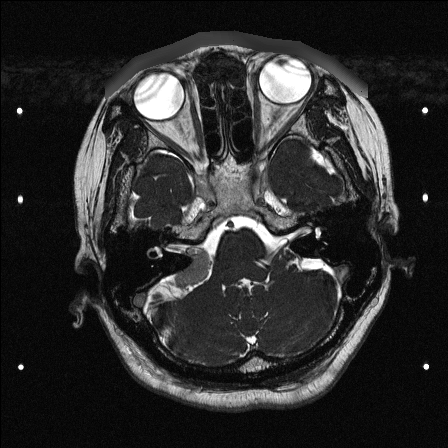
Stereotactic planning MRI (1.5 T), axial, 62-year-old woman. Standard radiological display.
Slice 33 of 80, high-resolution T2-weighted (CISS) (1.5 mm spacing, numbered from below).
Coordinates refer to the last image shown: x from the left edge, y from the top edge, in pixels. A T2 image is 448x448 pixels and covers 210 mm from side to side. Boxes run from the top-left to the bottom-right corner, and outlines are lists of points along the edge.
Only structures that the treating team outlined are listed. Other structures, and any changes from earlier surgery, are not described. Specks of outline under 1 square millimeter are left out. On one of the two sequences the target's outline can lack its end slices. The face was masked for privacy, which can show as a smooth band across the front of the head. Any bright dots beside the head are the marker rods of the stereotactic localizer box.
Acoustic neuroma (vestibular schwannoma) on the right, outline (201,247), (206,251), (209,255), (210,268), (208,274), (202,282), (190,287), (179,287), (177,283), (176,276), (179,272), (188,266), (189,264), (191,262), (185,253), (185,250), (188,247). On this slice it is 21 mm along its longest axis and 15 mm across. It is darker than the cerebrospinal fluid.
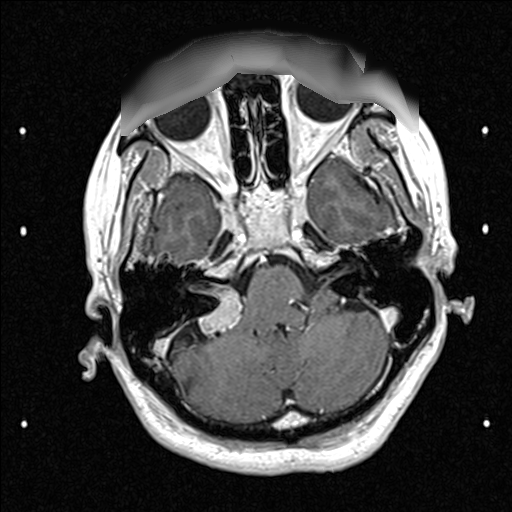
Nearly the same level, contrast-enhanced T1-weighted, slice 35/120.
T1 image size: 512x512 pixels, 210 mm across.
Tumor: outline (229,286), (236,291), (239,297), (240,310), (236,322), (231,326), (215,333), (205,333), (202,327), (201,321), (218,305), (217,300), (212,295), (212,290), (217,287). On this slice it is 22 mm along its longest axis and 14 mm across. It is bright after contrast.
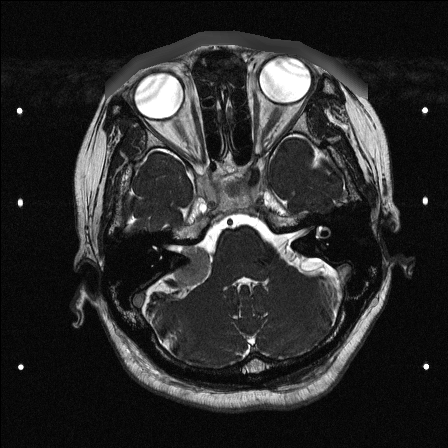
High-resolution T2-weighted (CISS), one slice higher (34/80).
Tumor: outline (203,249), (208,256), (208,273), (204,280), (199,284), (187,286), (181,286), (177,281), (176,273), (178,270), (189,263), (188,257), (184,253), (185,249), (191,246). On this slice it is 20 mm along its longest axis and 16 mm across.
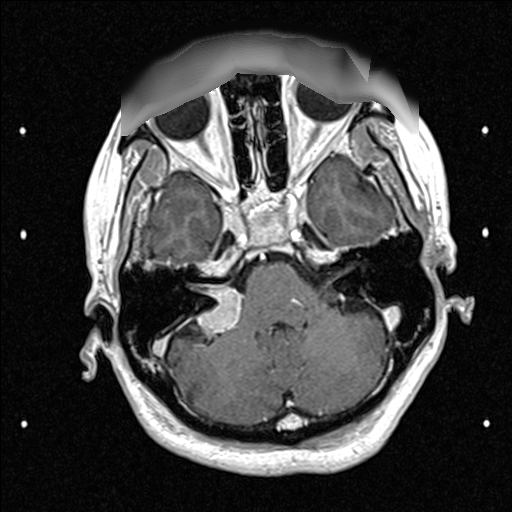
Nearly the same level, contrast-enhanced T1-weighted, slice 36/120.
Tumor: outline (205,332), (201,323), (201,315), (219,306), (216,299), (210,295), (210,288), (212,286), (225,286), (232,290), (237,294), (239,300), (238,316), (234,323), (230,328), (221,332). On this slice it is 20 mm along its longest axis and 16 mm across. It enhances strongly and fairly evenly.
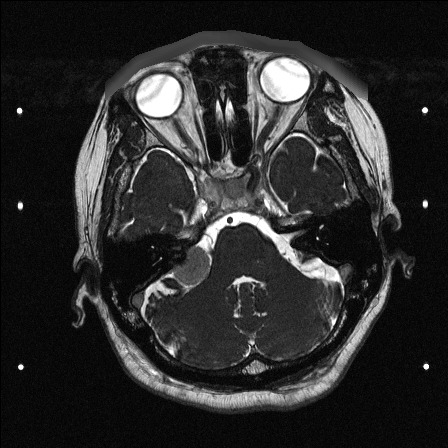
High-resolution T2-weighted (CISS), one slice higher (35/80).
Tumor: outline (205,249), (209,262), (207,275), (203,280), (196,285), (184,285), (180,283), (175,273), (177,267), (187,257), (187,251), (194,246), (200,247). On this slice it is 20 mm along its longest axis and 14 mm across.
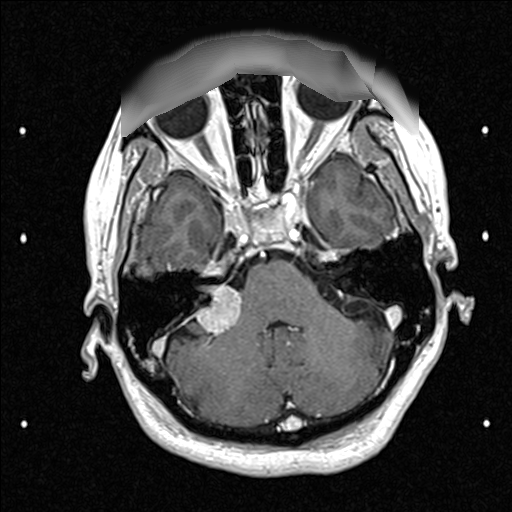
Nearly the same level, contrast-enhanced T1-weighted, slice 37/120.
Tumor: outline (206,329), (199,318), (202,311), (213,300), (212,290), (220,286), (232,288), (235,289), (240,304), (238,316), (231,326), (224,330), (210,331). On this slice it is 20 mm along its longest axis and 15 mm across. Enhancement is strong and mostly uniform.
The tumor is at its widest on T1 slice 35: 22 x 14 mm. Over all slices it is 21 mm tall, with a volume of 2.4 cm³.